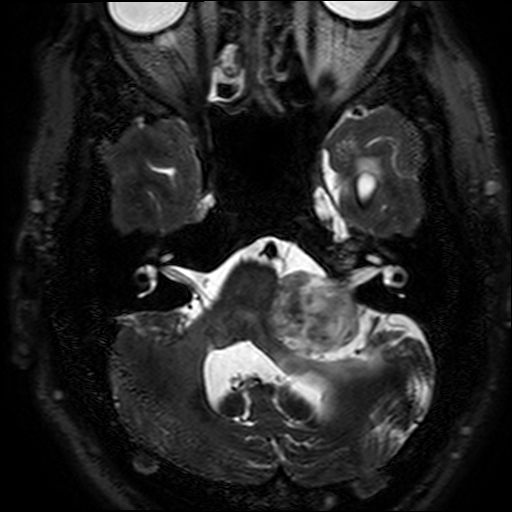
Routine MRI of the internal auditory meatuses and cerebellopontine angles, axial plane, 3 T, man. The patient's left is on the viewer's right. The plane is angled, so extents across slices are measured along the stack.
Thin-slice T2-weighted, slice 26 of 60 (counted upward, 0.8 mm apart).
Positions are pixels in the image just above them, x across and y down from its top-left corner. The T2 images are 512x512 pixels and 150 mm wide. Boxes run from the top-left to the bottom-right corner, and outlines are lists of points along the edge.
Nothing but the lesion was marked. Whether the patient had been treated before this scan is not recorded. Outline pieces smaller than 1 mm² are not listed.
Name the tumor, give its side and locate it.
Left vestibular schwannoma: outline (279, 279), (270, 298), (267, 321), (273, 335), (291, 352), (300, 355), (331, 352), (357, 336), (357, 308), (348, 283), (304, 271). It measures 28 x 26 mm on this slice (longest diameter and the width at right angles to it). It is darker than the cerebrospinal fluid.
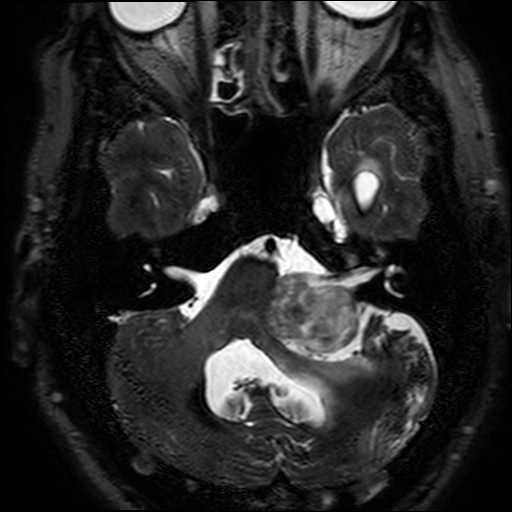
Slice 28 of 60, 1.5 mm higher.
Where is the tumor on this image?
The tumor on this image: outline (353, 272), (294, 272), (276, 279), (265, 304), (266, 327), (273, 338), (291, 353), (310, 361), (321, 353), (349, 345), (357, 336), (357, 312), (352, 290), (344, 280), (353, 276). It measures 30 x 28 mm on this slice (longest diameter and the width at right angles to it).
These levels pass through the middle part of the tumor, which is 33 mm tall in all.